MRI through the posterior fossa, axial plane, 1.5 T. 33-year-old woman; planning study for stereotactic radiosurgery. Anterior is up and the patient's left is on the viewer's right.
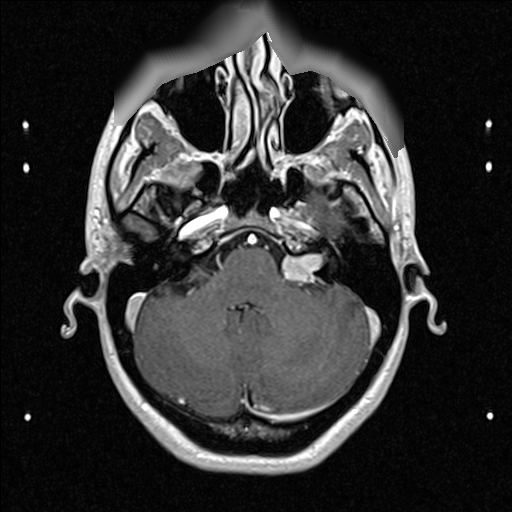
Slice 34 of 120, T1-weighted with contrast (1.5 mm spacing, numbered from below).
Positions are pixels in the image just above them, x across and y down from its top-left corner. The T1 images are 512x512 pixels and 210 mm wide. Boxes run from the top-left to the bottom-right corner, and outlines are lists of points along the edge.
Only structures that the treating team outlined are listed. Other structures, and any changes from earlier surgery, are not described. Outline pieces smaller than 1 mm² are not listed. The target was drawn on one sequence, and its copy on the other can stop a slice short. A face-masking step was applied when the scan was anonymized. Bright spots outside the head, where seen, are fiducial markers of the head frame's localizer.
On the patient's left side there is a vestibular schwannoma: outline [284,278], [282,268], [283,261], [286,256], [300,257], [309,254], [322,255], [321,266], [319,270], [313,272], [313,279], [312,280], [304,282], [290,281]. It measures 18 x 14 mm on this slice (longest diameter and the width at right angles to it). The lesion enhances fairly homogeneously.
Left cochlea: box {"left": 320, "top": 246, "right": 332, "bottom": 255}.
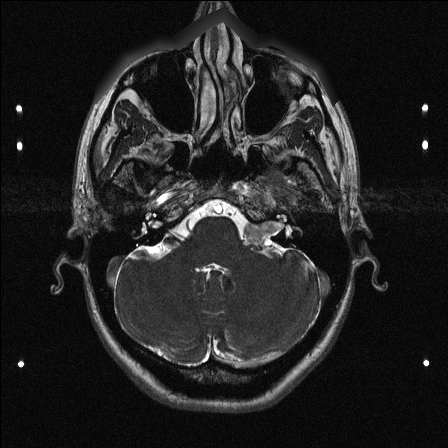
Nearly the same level, high-resolution T2-weighted (CISS), slice 18/80.
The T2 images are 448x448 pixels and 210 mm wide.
Schwannoma, outline [279,223], [278,232], [276,235], [271,237], [271,243], [270,245], [263,246], [251,245], [246,243], [244,233], [245,228], [247,224], [260,224], [268,222]. It measures 18 x 14 mm on this slice (longest diameter and the width at right angles to it).
Left cochlea: box {"left": 277, "top": 214, "right": 287, "bottom": 222}.
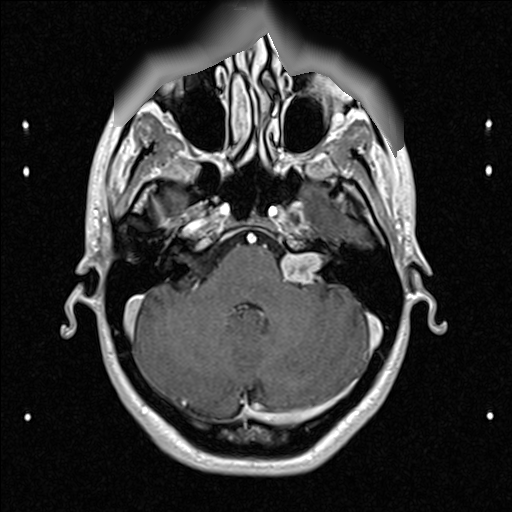
Next slice up, T1-weighted with contrast (35 of 120).
Schwannoma, outline [322,261], [320,269], [313,273], [313,279], [307,283], [287,281], [284,276], [281,267], [282,260], [286,255], [289,253], [297,255], [310,252], [316,253], [319,255]. It measures 17 x 13 mm on this slice (longest diameter and the width at right angles to it). It enhances and is brighter than brain.
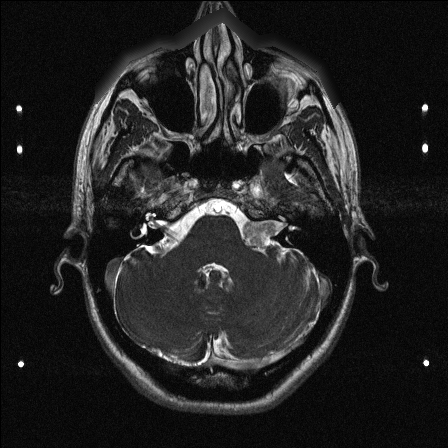
Nearly the same level, high-resolution T2-weighted (CISS), slice 19/80.
Schwannoma, outline [279,228], [277,234], [272,238], [272,242], [268,246], [253,246], [249,245], [245,241], [243,229], [248,222], [268,220], [275,221]. It measures 17 x 14 mm on this slice (longest diameter and the width at right angles to it).
Left cochlea: box {"left": 279, "top": 215, "right": 285, "bottom": 222}.
The tumor is at its widest on T1 slice 34: 18 x 14 mm. Over all slices it is 15 mm tall, with a volume of 1.4 cm³.
At their closest over all slices, the outlines of the tumor and the cochlea are 1.8 mm apart.